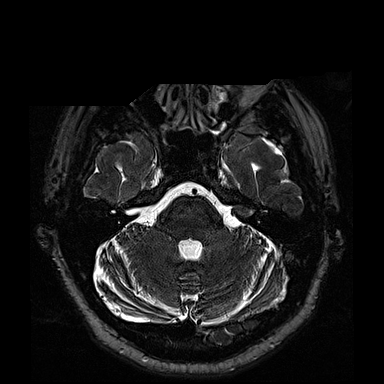
Axial MRI of the internal auditory canals at 3 T in a male patient, from routine clinical care. The patient's right is on the left of the image.
T2-weighted 3D SPACE, slice 32 of 56 (counted upward, 0.6 mm apart).
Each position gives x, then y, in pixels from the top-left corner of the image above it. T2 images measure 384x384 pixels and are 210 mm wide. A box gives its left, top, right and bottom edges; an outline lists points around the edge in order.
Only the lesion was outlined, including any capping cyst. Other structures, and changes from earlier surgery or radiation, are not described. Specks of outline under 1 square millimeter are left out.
Vestibular schwannoma on the left, box left=232, top=204, right=250, bottom=218. On this slice it is 10 mm along its longest axis and 7 mm across. It is darker than the cerebrospinal fluid.
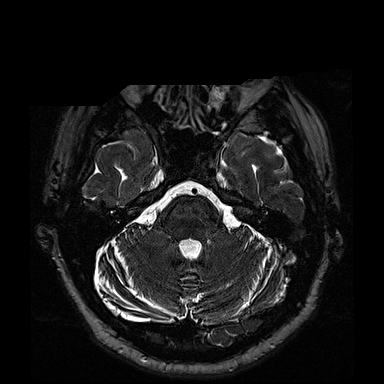
Slice 34 of 56, 1.1 mm higher.
Tumor: box left=235, top=206, right=249, bottom=219. On this slice it is 8.1 mm along its longest axis and 7.9 mm across.
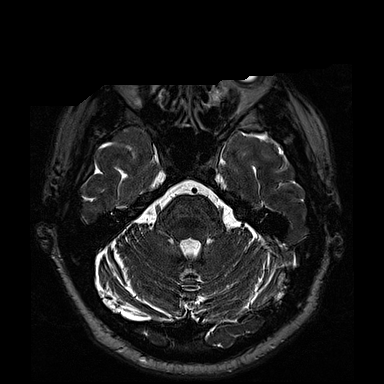
Slice 36 of 56, 1.1 mm higher.
Tumor: box left=238, top=208, right=246, bottom=214. On this slice it is 5.1 mm along its longest axis and 3.4 mm across. This slice clips the upper edge of the tumor.
These levels pass through the upper part of the tumor, which is 8.2 mm tall in all.